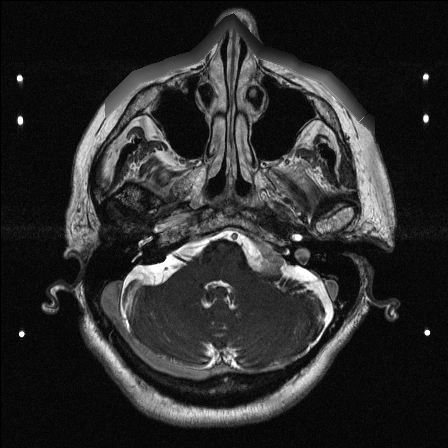
75-year-old woman. Axial 1.5 T MRI through the skull base and posterior fossa, done to plan Gamma Knife treatment; right side of the patient on the left.
Heavily T2-weighted 3D CISS image, slice 27/80 from the bottom; slice spacing 1.5 mm.
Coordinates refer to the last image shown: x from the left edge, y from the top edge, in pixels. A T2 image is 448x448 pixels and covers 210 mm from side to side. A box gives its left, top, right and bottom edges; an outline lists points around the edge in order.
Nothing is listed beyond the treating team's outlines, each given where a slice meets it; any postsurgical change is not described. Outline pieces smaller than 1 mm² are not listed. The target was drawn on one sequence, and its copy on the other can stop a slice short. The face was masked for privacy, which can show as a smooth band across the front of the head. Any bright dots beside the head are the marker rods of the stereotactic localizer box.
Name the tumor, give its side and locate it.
Left vestibular schwannoma: box [255, 242, 282, 273]. It measures 16 x 12 mm on this slice (longest diameter and the width at right angles to it).
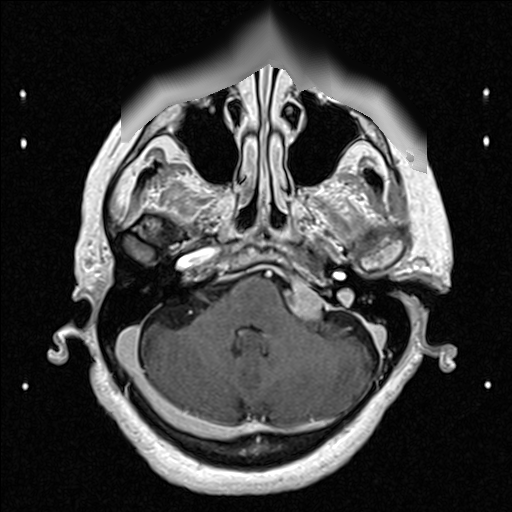
Contrast-enhanced T1-weighted 3D gradient-echo image at about the same level (slice 36 of 120).
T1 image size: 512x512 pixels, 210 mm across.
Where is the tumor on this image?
Schwannoma, box [289, 279, 324, 319]. It measures 18 x 13 mm on this slice (longest diameter and the width at right angles to it). Enhancement is strong and mostly uniform.
This level passes through the lower part of a left vestibular schwannoma that spans 24 mm from bottom to top.